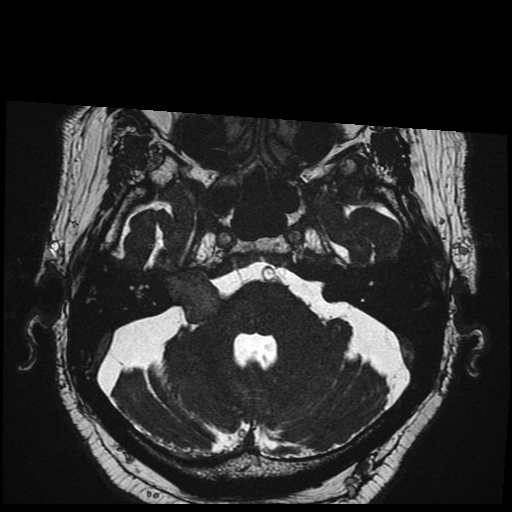
Routine MRI of the internal auditory meatuses and cerebellopontine angles, axial plane, 1.5 T, man. The patient's left is on the viewer's right.
Slice 36 of 72, FIESTA (0.5 mm spacing, numbered from below).
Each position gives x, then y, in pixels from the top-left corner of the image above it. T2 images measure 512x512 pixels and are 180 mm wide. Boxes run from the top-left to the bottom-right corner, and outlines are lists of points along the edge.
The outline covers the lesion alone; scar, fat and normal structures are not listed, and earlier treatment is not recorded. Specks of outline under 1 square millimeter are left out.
Right vestibular schwannoma (acoustic neuroma): outline (164,276), (162,282), (165,284), (167,294), (174,302), (180,304), (184,317), (189,324), (202,324), (217,316), (222,309), (222,300), (219,297), (218,289), (207,274), (185,272). It measures 24 x 18 mm on this slice (longest diameter and the width at right angles to it). Compared with the bright fluid it appears gray.
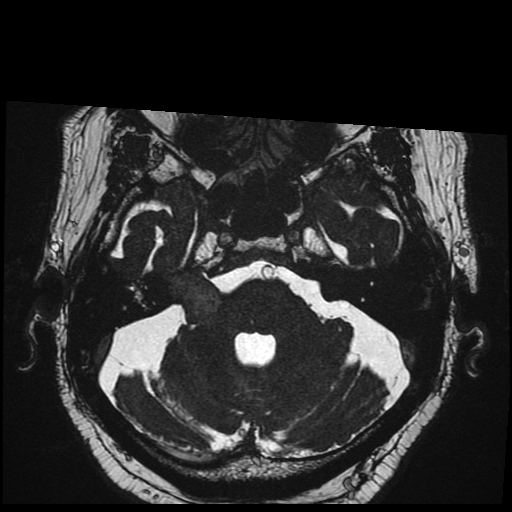
1 mm higher: slice 38/72.
Tumor: outline (166,276), (171,281), (170,292), (182,303), (189,324), (208,328), (217,322), (224,307), (224,299), (216,286), (209,280), (203,279), (195,271), (184,271), (179,275). It measures 24 x 16 mm on this slice (longest diameter and the width at right angles to it).
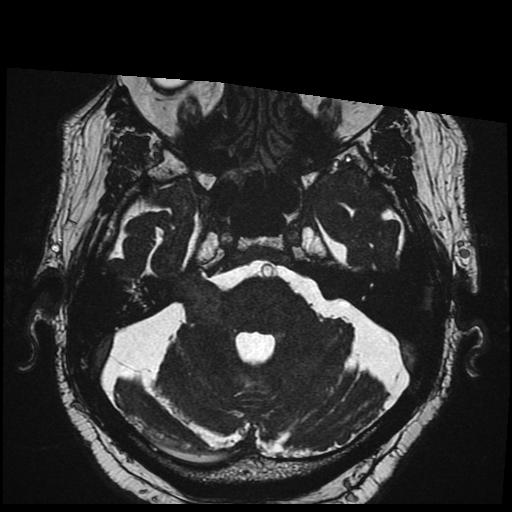
1 mm higher: slice 40/72.
Tumor: outline (188,274), (176,285), (173,291), (173,295), (186,307), (187,320), (191,324), (214,325), (218,323), (222,317), (224,305), (221,289), (213,282), (203,280), (195,273). It measures 20 x 16 mm on this slice (longest diameter and the width at right angles to it). It is darker than the cerebrospinal fluid.
These levels pass through the upper part of a right vestibular schwannoma (acoustic neuroma) that spans 12 mm from bottom to top.